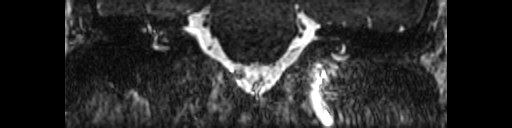
Coronal 1.5 T MRI through the temporal bones and posterior fossa of a woman; standard radiological display. These are multiplanar reformats.
T2-weighted, slice 35 of 77 (counted from the front, 0.4 mm apart).
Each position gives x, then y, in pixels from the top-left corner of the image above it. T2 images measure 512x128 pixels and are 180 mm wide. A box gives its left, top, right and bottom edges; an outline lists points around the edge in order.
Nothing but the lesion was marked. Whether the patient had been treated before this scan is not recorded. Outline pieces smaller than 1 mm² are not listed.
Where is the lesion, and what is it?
There is a right-sided vestibular schwannoma, box x1=165, y1=28, x2=175, y2=30. Longest in-plane diameter 3.5 mm, perpendicular width 1.2 mm. This slice clips the front edge of the tumor.
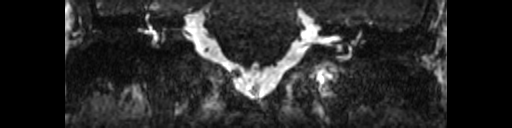
Slice 38 of 77.
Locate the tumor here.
The tumor on this image: box x1=164, y1=28, x2=185, y2=40. Longest in-plane diameter 8.3 mm, perpendicular width 5.5 mm.
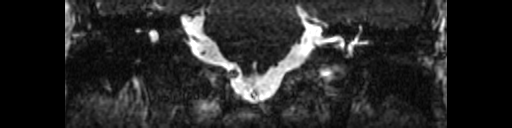
Slice 41 of 77.
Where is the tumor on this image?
The tumor on this image: box x1=168, y1=28, x2=186, y2=39. Longest in-plane diameter 6.4 mm, perpendicular width 4.4 mm.
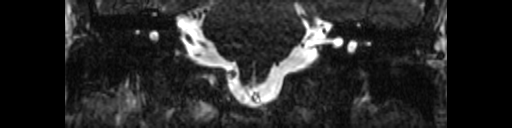
Slice 44 of 77.
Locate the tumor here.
The tumor on this image: box x1=174, y1=30, x2=180, y2=37. Longest in-plane diameter 2.8 mm, perpendicular width 2 mm. This slice clips the back edge of the tumor.
These levels pass through most of the tumor, which measures 4 mm from front to back in all.